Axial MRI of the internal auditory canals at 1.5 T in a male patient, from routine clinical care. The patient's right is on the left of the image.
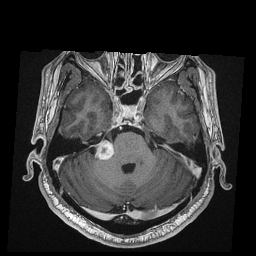
Slice 43 of 116, contrast-enhanced T1-weighted (1.5 mm spacing, numbered from below).
Findings:
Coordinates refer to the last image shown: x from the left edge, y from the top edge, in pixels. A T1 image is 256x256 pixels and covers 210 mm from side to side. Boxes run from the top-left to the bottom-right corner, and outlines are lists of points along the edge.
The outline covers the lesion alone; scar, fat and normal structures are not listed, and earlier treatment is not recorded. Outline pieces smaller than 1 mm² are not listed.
Right vestibular schwannoma (acoustic neuroma): box left=94, top=139, right=115, bottom=161. It measures 20 x 17 mm on this slice (longest diameter and the width at right angles to it). It is bright after contrast.
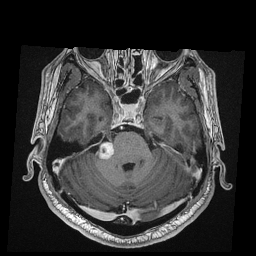
Slice 44 of 116.
Schwannoma, box left=96, top=142, right=115, bottom=160. It measures 18 x 15 mm on this slice (longest diameter and the width at right angles to it).
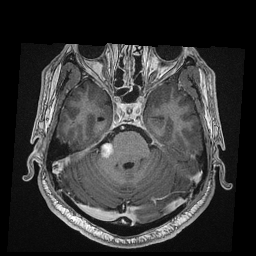
Slice 45 of 116.
Schwannoma, box left=101, top=143, right=113, bottom=159. It measures 14 x 12 mm on this slice (longest diameter and the width at right angles to it).
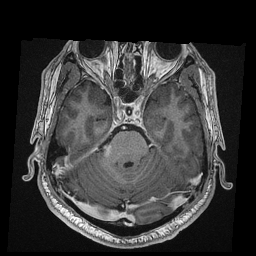
Slice 46 of 116.
Schwannoma, box left=103, top=145, right=111, bottom=154. It measures 8.6 x 8 mm on this slice (longest diameter and the width at right angles to it). The tumor's outline ends on this slice.
IMPRESSION:
These levels pass through the upper part of the tumor, which is 21 mm tall in all.